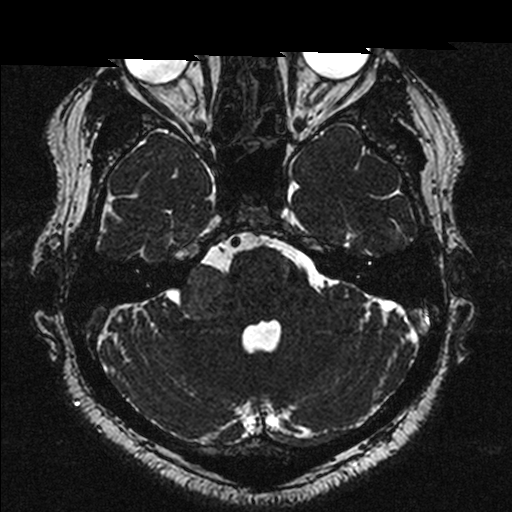
Routine clinical MRI of the inner ear region (axial, 1.5 T), male patient; right side of the patient on the left.
T2-weighted, slice 27 of 40 (counted upward, 0.8 mm apart).
FINDINGS:
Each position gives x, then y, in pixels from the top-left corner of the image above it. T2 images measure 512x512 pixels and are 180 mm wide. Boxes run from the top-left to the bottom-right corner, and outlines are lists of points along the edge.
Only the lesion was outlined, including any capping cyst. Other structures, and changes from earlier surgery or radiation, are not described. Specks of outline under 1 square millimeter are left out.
On the patient's right side there is an acoustic neuroma (vestibular schwannoma): outline (198 265), (183 285), (182 305), (183 310), (193 318), (208 318), (221 311), (230 294), (230 285), (221 271), (211 266). It measures 19 x 17 mm on this slice (longest diameter and the width at right angles to it). Its signal is lower than that of CSF on this sequence.
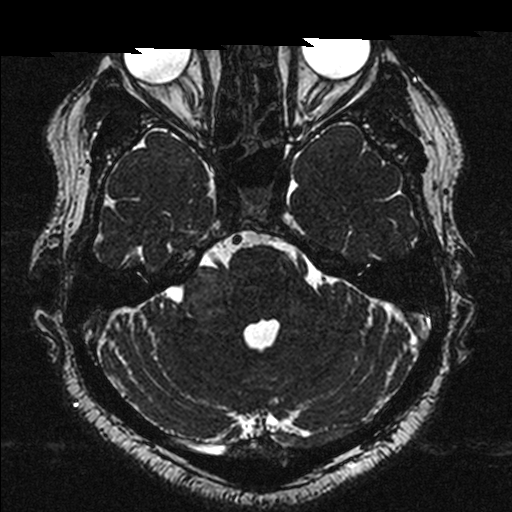
Slice 29 of 40.
Schwannoma, outline (209 267), (201 267), (193 271), (184 288), (183 311), (187 317), (198 322), (221 316), (229 299), (229 284), (220 272). It measures 20 x 16 mm on this slice (longest diameter and the width at right angles to it). It is darker than the cerebrospinal fluid.
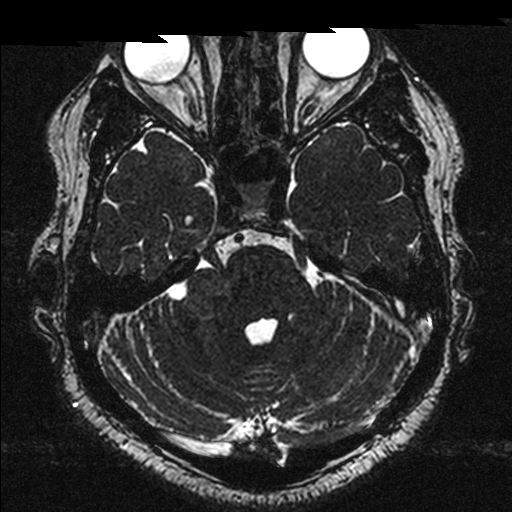
Slice 31 of 40.
Schwannoma, outline (194 270), (188 276), (188 300), (193 313), (200 319), (208 319), (225 311), (230 301), (230 286), (221 275), (221 272), (217 272), (214 269). It measures 18 x 16 mm on this slice (longest diameter and the width at right angles to it).
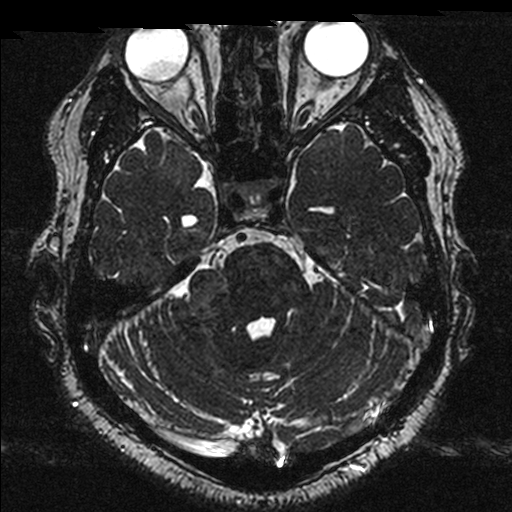
Slice 33 of 40.
Schwannoma, outline (204 269), (195 272), (189 280), (190 305), (194 317), (200 320), (209 320), (226 310), (230 303), (230 291), (226 280), (220 274), (211 269). It measures 18 x 16 mm on this slice (longest diameter and the width at right angles to it). Compared with the bright fluid it appears gray.
IMPRESSION:
These levels pass through the upper part of a right acoustic neuroma (vestibular schwannoma) that spans 20 mm from bottom to top.